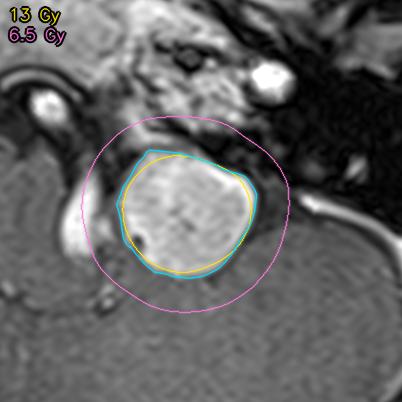
Close-up axial MR images (55 mm field) with the lines of a single-session Gamma Knife plan; 84-year-old male patient, patient's left on the viewer's right.
T1-weighted with contrast, lower part of the target.
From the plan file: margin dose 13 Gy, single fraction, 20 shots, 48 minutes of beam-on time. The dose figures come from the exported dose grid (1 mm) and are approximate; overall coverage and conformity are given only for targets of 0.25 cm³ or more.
A left vestibular schwannoma is outlined in cyan. The prescription dose of 13 Gy is drawn in yellow and the 6.5 Gy isodose in pink. The prescription line covers about 89% of the target on this slice.
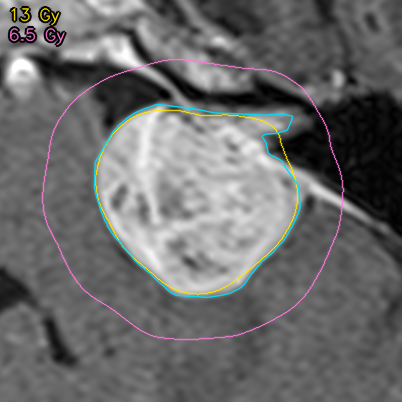
Level of the largest cross-section, T1-weighted with contrast.
The prescription line covers about 94% of the target on this slice.
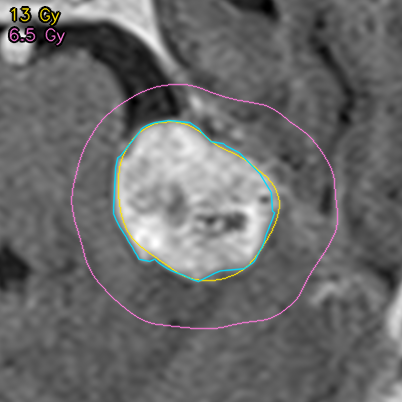
T1-weighted with contrast, upper part of the target.
The prescription line covers about 96% of the target on this slice.
Target 9.8 cm³; prescription isodose volume 9.6 cm³; coverage ~95%; selectivity ~0.96; Paddick conformity index ~0.91; gradient index ~2.7; maximum dose ~26 Gy (prescription at the 51% isodose).